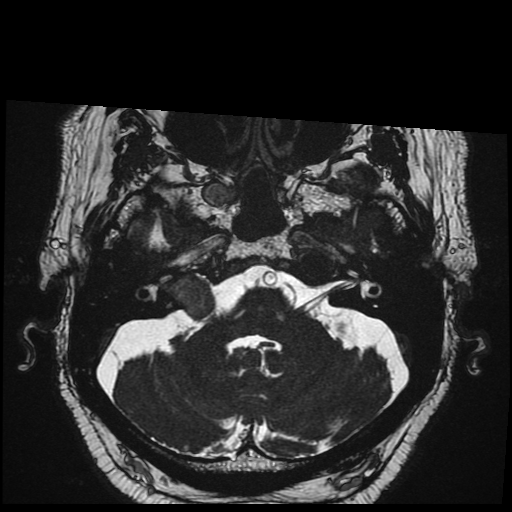
Axial 1.5 T MRI through the temporal bones and posterior fossa of a man; standard radiological display.
High-resolution T2-weighted (FIESTA) image, slice 29/72 from the bottom; slice spacing 0.5 mm.
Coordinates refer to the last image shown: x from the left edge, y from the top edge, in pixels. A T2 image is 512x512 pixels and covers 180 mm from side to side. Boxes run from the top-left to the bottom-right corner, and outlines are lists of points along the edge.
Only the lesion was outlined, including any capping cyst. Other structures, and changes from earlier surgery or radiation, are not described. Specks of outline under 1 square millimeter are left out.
Right acoustic neuroma (vestibular schwannoma): outline (162,284), (163,289), (182,304), (189,318), (193,320), (202,320), (214,311), (215,297), (209,284), (201,280), (198,276), (189,275), (177,282), (165,282). Longest in-plane diameter 20 mm, perpendicular width 14 mm. Compared with the bright fluid it appears gray.
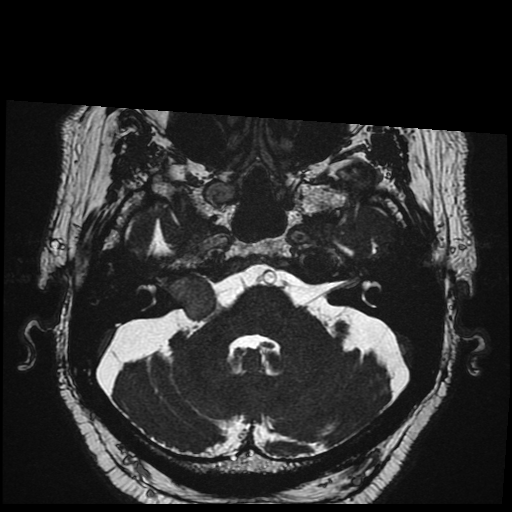
Slice 31 of 72, 1 mm higher.
Tumor: outline (165,278), (163,287), (179,302), (184,304), (185,313), (189,318), (201,320), (215,309), (215,293), (211,288), (211,284), (203,277), (191,274). Longest in-plane diameter 21 mm, perpendicular width 15 mm. Its signal is lower than that of CSF on this sequence.
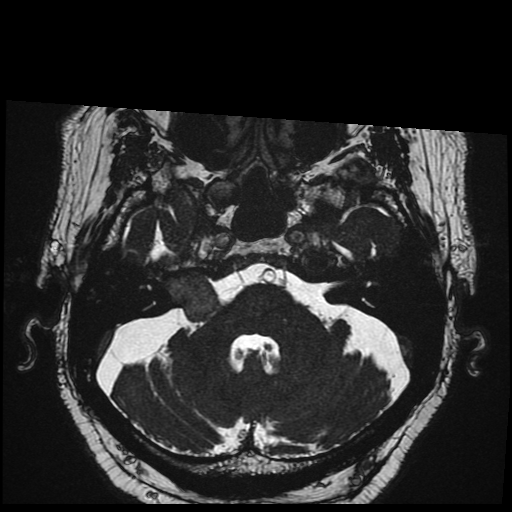
Slice 33 of 72, 1 mm higher.
Tumor: outline (162,278), (166,291), (182,306), (184,315), (190,321), (204,321), (218,311), (219,301), (213,286), (201,274), (193,273), (182,278). Longest in-plane diameter 23 mm, perpendicular width 16 mm. Its signal is lower than that of CSF on this sequence.
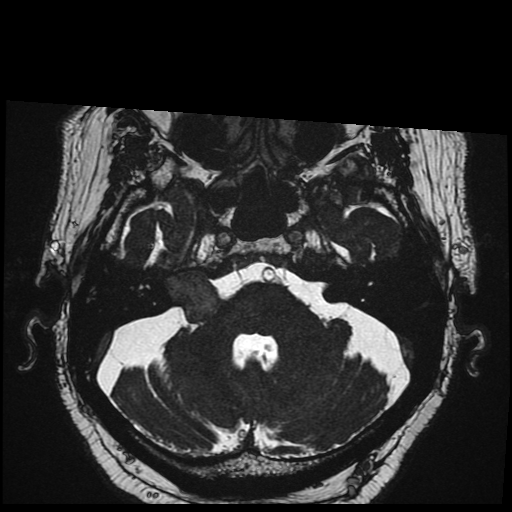
Slice 35 of 72, 1 mm higher.
Tumor: outline (167,276), (167,289), (173,300), (182,306), (188,324), (200,324), (217,314), (221,304), (220,298), (205,273), (202,271), (186,271). Longest in-plane diameter 22 mm, perpendicular width 18 mm.
These levels pass through the middle part of the tumor, which is 12 mm tall in all.